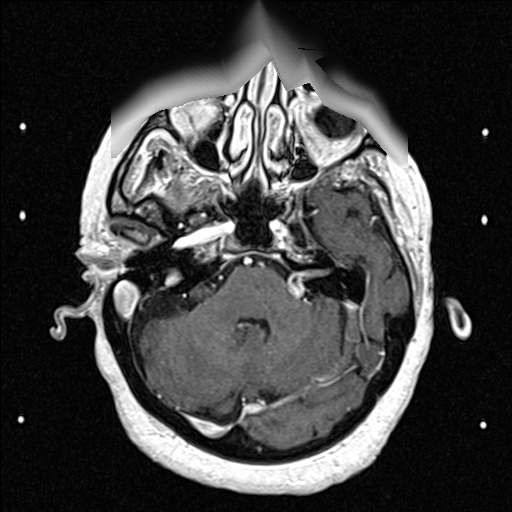
Axial MRI of the head at 1.5 T in a 78-year-old woman, acquired for Gamma Knife radiosurgery planning. The patient's right is on the left of the image.
Post-gadolinium T1-weighted image, slice 39/120 from the bottom; slice spacing 1.5 mm.
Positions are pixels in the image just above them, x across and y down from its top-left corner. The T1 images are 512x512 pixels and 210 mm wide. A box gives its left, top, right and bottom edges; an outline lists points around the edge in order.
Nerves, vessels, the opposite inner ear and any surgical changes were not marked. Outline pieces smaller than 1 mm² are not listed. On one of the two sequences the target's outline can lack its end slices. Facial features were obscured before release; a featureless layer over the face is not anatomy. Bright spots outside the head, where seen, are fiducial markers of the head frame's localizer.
There is a left-sided acoustic neuroma (vestibular schwannoma), outline (325,272), (325,276), (302,281), (305,288), (303,295), (300,298), (295,297), (289,292), (287,285), (288,280), (293,273), (310,270), (318,270). Longest in-plane diameter 17 mm, perpendicular width 10 mm. The enhancement is patchy, and part of the lesion stays darker.
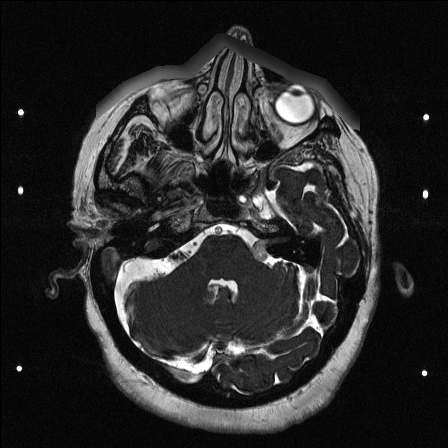
Nearly the same level, CISS, slice 30/80.
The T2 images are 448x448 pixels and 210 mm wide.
The tumor on this image: outline (283,241), (283,244), (265,249), (267,254), (263,262), (259,261), (254,257), (253,251), (253,246), (258,240), (272,238), (278,238). Longest in-plane diameter 16 mm, perpendicular width 10 mm. It is darker than the cerebrospinal fluid.
This level passes through the middle part of a left acoustic neuroma (vestibular schwannoma) that spans 9 mm from bottom to top.